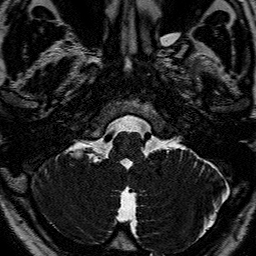
Axial MRI of the internal auditory canals at 1.5 T in a male patient, from routine clinical care. The patient's right is on the left of the image.
High-resolution T2-weighted (DRIVE) image, slice 2/40 from the bottom; slice spacing 0.7 mm.
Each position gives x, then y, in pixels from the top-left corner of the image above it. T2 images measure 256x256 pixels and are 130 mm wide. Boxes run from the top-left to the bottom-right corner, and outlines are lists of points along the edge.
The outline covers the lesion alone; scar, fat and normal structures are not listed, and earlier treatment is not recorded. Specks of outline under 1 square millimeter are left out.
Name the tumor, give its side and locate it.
There is a right-sided vestibular schwannoma, box {"x1": 73, "y1": 150, "x2": 84, "y2": 159}. On this slice it is 6.3 mm along its longest axis and 5.2 mm across. It is darker than the cerebrospinal fluid. The tumor's outline begins on this slice and continues upward.
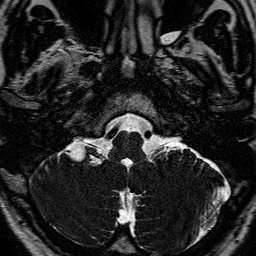
Slice 4 of 40, 1.4 mm higher.
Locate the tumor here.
Tumor: box {"x1": 68, "y1": 142, "x2": 86, "y2": 162}. On this slice it is 11 mm along its longest axis and 10 mm across.
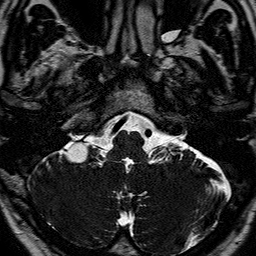
Slice 6 of 40, 1.4 mm higher.
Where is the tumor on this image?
Tumor: box {"x1": 65, "y1": 142, "x2": 89, "y2": 163}. On this slice it is 14 mm along its longest axis and 11 mm across.
These levels pass through the lower part of the tumor, which is 24 mm tall in all.